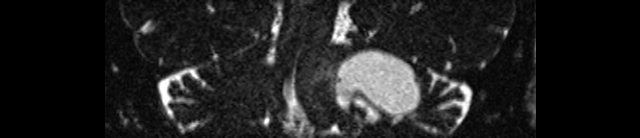
Coronal 1.5 T MRI through the temporal bones and posterior fossa of a male patient; standard radiological display. These are multiplanar reformats.
High-resolution T2-weighted (SPACE), slice 70 of 100 (counted from the front, 0.4 mm apart).
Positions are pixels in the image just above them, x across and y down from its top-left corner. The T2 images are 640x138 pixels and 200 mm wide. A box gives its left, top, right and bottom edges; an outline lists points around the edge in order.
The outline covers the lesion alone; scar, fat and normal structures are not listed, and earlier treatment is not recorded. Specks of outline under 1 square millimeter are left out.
On the patient's left side there is a vestibular schwannoma (acoustic neuroma): outline [330, 70], [328, 89], [348, 120], [348, 126], [398, 123], [414, 115], [422, 102], [422, 77], [417, 76], [416, 69], [405, 57], [382, 48], [346, 48]. On this slice it is 30 mm along its longest axis and 26 mm across. Compared with the bright fluid it appears gray.
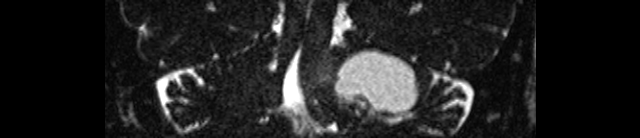
1.2 mm further back: slice 73/100.
The tumor on this image: outline [349, 48], [337, 63], [337, 69], [332, 70], [330, 89], [339, 105], [356, 119], [356, 126], [377, 126], [390, 123], [392, 118], [408, 118], [421, 96], [421, 79], [411, 64], [406, 63], [404, 57], [380, 48]. On this slice it is 29 mm along its longest axis and 26 mm across.
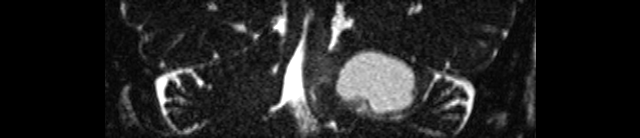
1.2 mm further back: slice 76/100.
The tumor on this image: outline [354, 48], [335, 70], [333, 89], [338, 101], [364, 122], [405, 118], [411, 113], [419, 91], [419, 77], [414, 75], [410, 64], [384, 50]. On this slice it is 27 mm along its longest axis and 23 mm across. Its signal is lower than that of CSF on this sequence.
These levels pass through the back part of a left vestibular schwannoma (acoustic neuroma) that spans 34 mm from front to back.